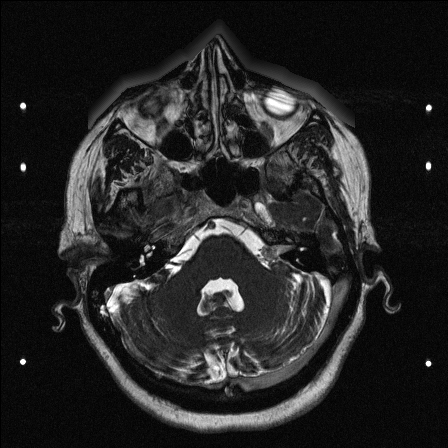
67-year-old woman. Axial 1.5 T MRI through the skull base and posterior fossa, done to plan Gamma Knife treatment; right side of the patient on the left.
Thin-slice T2-weighted CISS, slice 38 of 80 (counted upward, 1.5 mm apart).
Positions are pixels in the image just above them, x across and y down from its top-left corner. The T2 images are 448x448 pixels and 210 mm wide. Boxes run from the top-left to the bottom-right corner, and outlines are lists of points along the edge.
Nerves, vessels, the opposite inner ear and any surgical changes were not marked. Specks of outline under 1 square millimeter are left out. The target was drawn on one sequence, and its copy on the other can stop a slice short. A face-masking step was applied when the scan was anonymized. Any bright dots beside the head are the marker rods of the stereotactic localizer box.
On the patient's left side there is a vestibular schwannoma (acoustic neuroma): outline (293,246), (292,249), (281,254), (275,260), (269,261), (264,259), (262,255), (262,250), (264,245), (292,245). On this slice it is 15 mm along its longest axis and 7.9 mm across. Compared with the bright fluid it appears gray.
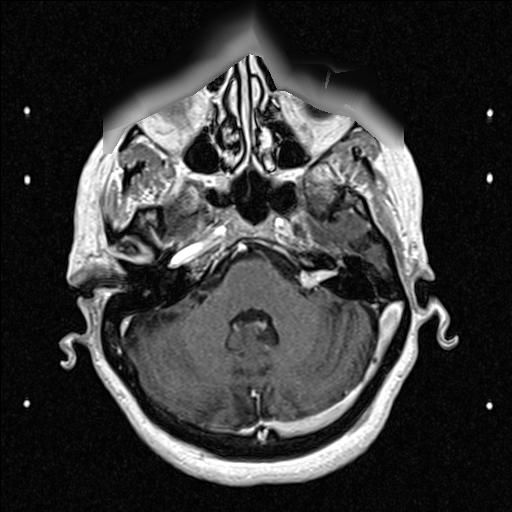
Contrast-enhanced T1-weighted image at about the same level (slice 42 of 120).
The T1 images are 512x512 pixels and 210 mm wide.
The tumor on this image: outline (300,281), (299,277), (302,271), (335,270), (337,272), (336,275), (321,281), (317,285), (310,289), (303,287). On this slice it is 16 mm along its longest axis and 7.9 mm across. It is bright after contrast.
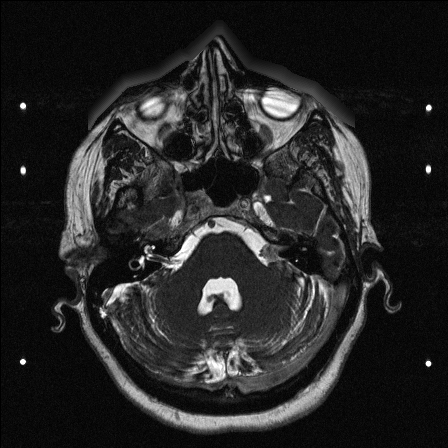
Thin-slice T2-weighted CISS, one slice higher (39/80).
The tumor on this image: outline (285,252), (279,254), (277,259), (273,261), (266,260), (262,256), (261,250), (264,246), (270,244), (279,245), (280,247), (283,247), (283,250). On this slice it is 11 mm along its longest axis and 7.9 mm across. Its signal is lower than that of CSF on this sequence.
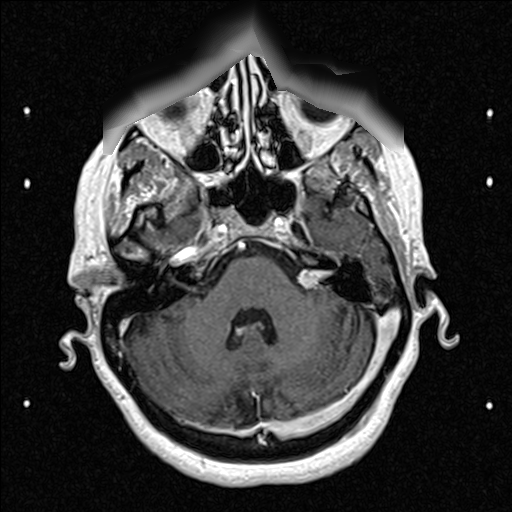
Contrast-enhanced T1-weighted image at about the same level (slice 43 of 120).
The tumor on this image: outline (300,283), (298,276), (304,269), (308,271), (332,272), (331,275), (319,280), (318,285), (313,288), (306,289). On this slice it is 14 mm along its longest axis and 8.6 mm across. It is bright after contrast.
Left vestibular schwannoma (acoustic neuroma), 16 x 7.9 mm at its widest on T1, 9 mm craniocaudally; volume 0.37 cm³.